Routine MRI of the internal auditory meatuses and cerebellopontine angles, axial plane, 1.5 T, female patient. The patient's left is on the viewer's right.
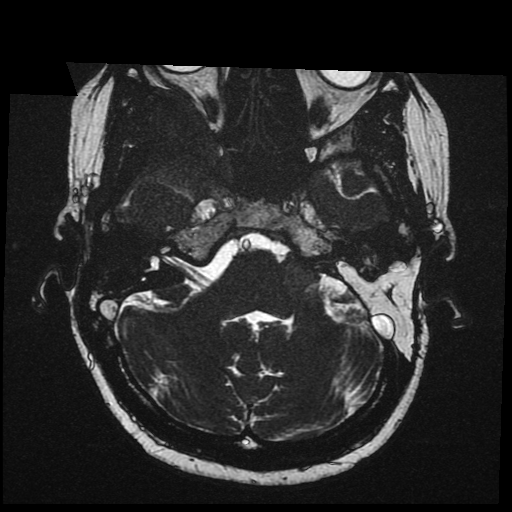
Heavily T2-weighted 3D FIESTA, slice 32 of 64 (counted upward, 0.5 mm apart).
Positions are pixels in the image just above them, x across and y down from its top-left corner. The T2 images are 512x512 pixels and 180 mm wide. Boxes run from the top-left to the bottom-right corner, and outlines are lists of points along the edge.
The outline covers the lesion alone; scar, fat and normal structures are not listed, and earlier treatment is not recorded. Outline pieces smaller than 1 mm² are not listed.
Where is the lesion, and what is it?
Left vestibular schwannoma: box x1=280, y1=253, x2=321, y2=288. Longest in-plane diameter 16 mm, perpendicular width 9.8 mm. It is darker than the cerebrospinal fluid.
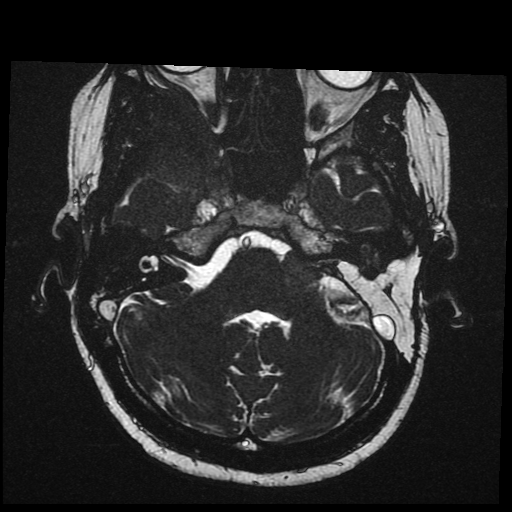
Slice 34 of 64, 1 mm higher.
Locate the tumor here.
The tumor on this image: box x1=282, y1=250, x2=321, y2=288. Longest in-plane diameter 15 mm, perpendicular width 10 mm. It is darker than the cerebrospinal fluid.
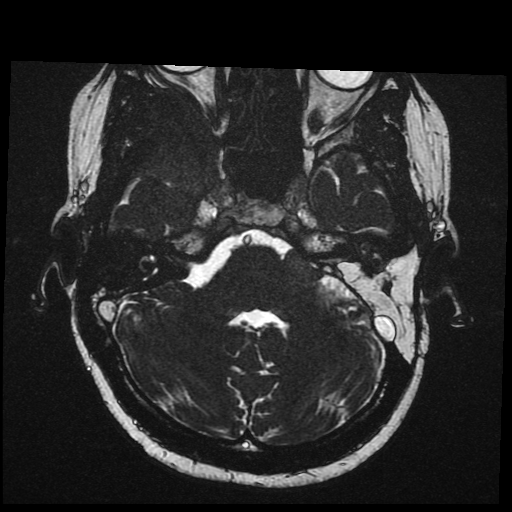
Slice 36 of 64, 1 mm higher.
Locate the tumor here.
The tumor on this image: box x1=284, y1=250, x2=322, y2=283. Longest in-plane diameter 15 mm, perpendicular width 9.7 mm.
These levels pass through the middle part of the tumor, which is 18 mm tall in all.